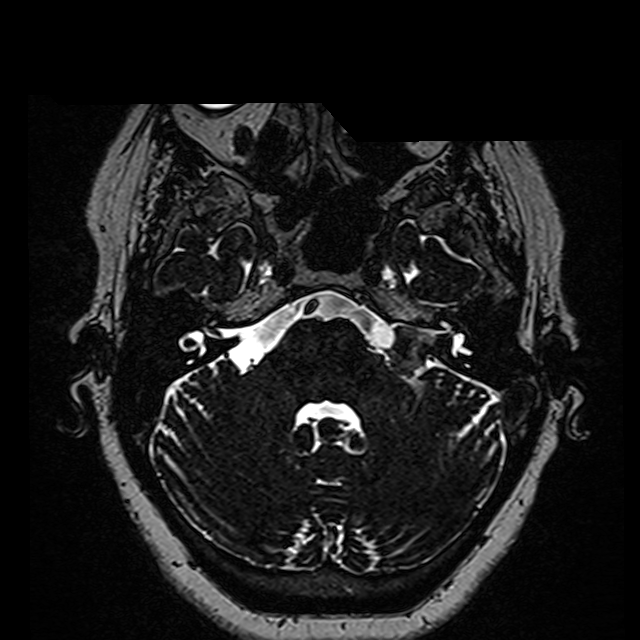
Axial MRI of the internal auditory canals at 1.5 T in a female patient, from routine clinical care. The patient's right is on the left of the image.
Slice 30 of 60, heavily T2-weighted (0.7 mm spacing, numbered from below).
FINDINGS:
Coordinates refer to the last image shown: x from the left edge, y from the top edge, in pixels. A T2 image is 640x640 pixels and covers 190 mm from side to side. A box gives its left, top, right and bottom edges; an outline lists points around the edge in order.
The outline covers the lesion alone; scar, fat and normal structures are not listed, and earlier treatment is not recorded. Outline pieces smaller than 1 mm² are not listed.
Vestibular schwannoma (acoustic neuroma) on the left, box (x1=371 y1=320 x2=436 y2=378). Longest in-plane diameter 21 mm, perpendicular width 16 mm.
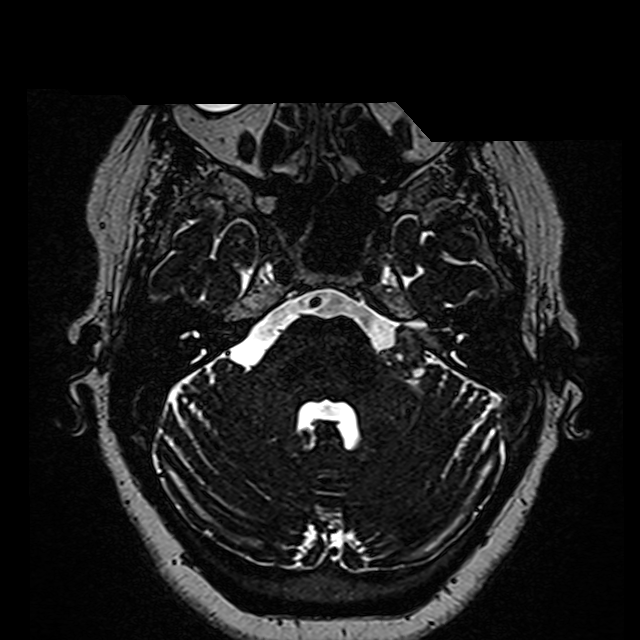
Slice 32 of 60, 1.4 mm higher.
The tumor on this image: box (x1=366 y1=316 x2=441 y2=380). Longest in-plane diameter 24 mm, perpendicular width 17 mm.
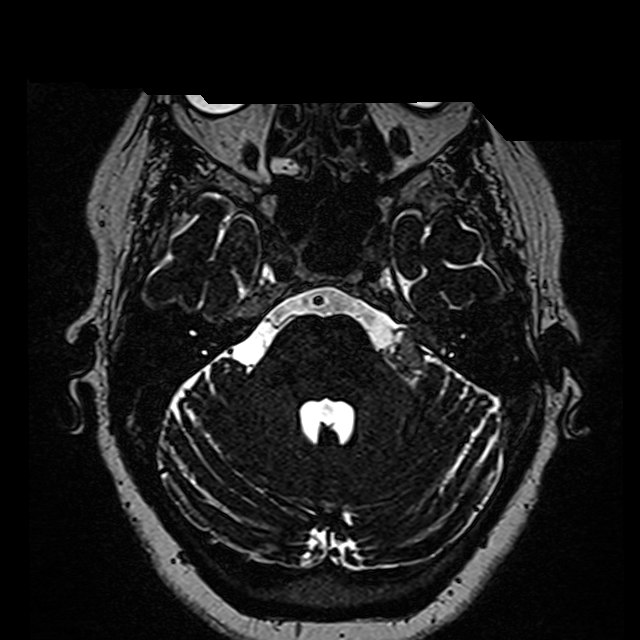
Slice 34 of 60, 1.4 mm higher.
The tumor on this image: box (x1=372 y1=323 x2=439 y2=380). Longest in-plane diameter 21 mm, perpendicular width 17 mm.
IMPRESSION:
Largest axial size 24 x 17 mm, craniocaudal extent 15 mm, volume 1.7 cm³ (from the T2 outlines on all slices).